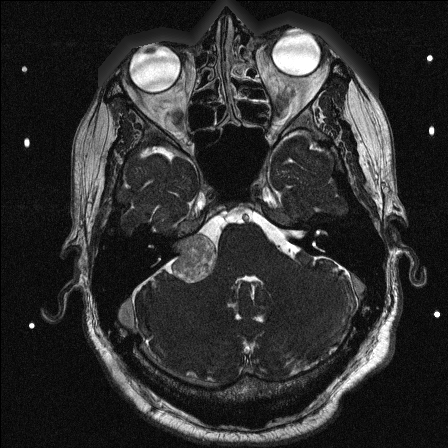
Stereotactic planning MRI (1.5 T), axial, 51-year-old man. Standard radiological display.
CISS, slice 31 of 80 (counted upward, 1.5 mm apart).
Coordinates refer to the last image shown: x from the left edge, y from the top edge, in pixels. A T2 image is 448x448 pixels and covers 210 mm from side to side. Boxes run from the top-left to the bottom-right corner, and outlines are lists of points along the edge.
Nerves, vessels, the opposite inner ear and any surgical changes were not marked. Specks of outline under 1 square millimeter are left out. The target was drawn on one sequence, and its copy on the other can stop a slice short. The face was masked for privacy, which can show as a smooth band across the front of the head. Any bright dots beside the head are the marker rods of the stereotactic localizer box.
Right vestibular schwannoma: box (x1=171 y1=234 x2=215 y2=283). On this slice it is 24 mm along its longest axis and 22 mm across. Compared with the bright fluid it appears gray.
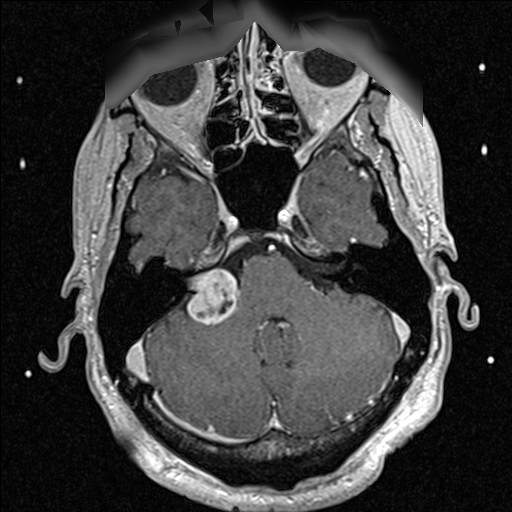
The matching post-gadolinium T1-weighted slice (44 of 120).
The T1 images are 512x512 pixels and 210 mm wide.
Tumor: box (x1=187 y1=269 x2=238 y2=325). On this slice it is 24 mm along its longest axis and 22 mm across. It enhances unevenly, with darker areas inside.
This level passes through the middle part of a right vestibular schwannoma that spans 18 mm from bottom to top.